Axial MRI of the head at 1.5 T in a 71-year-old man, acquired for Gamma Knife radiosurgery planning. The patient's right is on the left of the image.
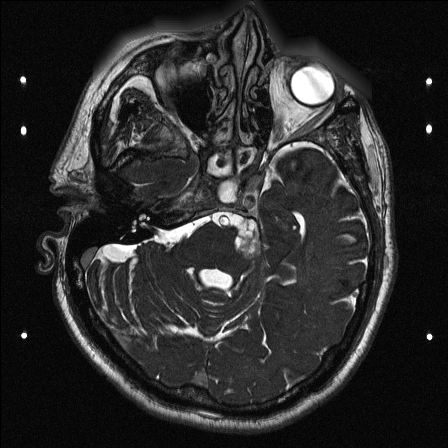
Slice 31 of 80, thin-slice T2-weighted CISS (1.5 mm spacing, numbered from below).
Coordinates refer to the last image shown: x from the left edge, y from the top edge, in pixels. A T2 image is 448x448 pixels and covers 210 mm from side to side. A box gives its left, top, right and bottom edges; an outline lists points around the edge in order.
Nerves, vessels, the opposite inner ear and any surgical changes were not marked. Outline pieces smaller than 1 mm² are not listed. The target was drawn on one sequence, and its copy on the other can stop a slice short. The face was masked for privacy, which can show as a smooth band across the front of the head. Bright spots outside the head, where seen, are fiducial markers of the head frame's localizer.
Left vestibular schwannoma (acoustic neuroma): box {"x1": 235, "y1": 235, "x2": 258, "y2": 260}. It measures 13 x 10 mm on this slice (longest diameter and the width at right angles to it).
This level passes through the upper part of the tumor, which is 27 mm tall in all.